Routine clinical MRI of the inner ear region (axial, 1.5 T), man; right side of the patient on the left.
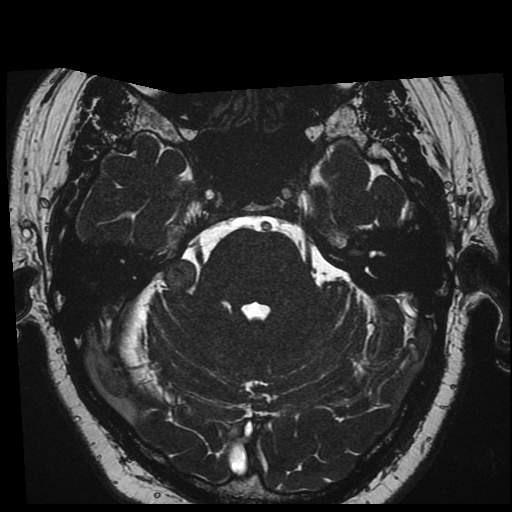
Slice 37 of 64, heavily T2-weighted 3D FIESTA (0.5 mm spacing, numbered from below).
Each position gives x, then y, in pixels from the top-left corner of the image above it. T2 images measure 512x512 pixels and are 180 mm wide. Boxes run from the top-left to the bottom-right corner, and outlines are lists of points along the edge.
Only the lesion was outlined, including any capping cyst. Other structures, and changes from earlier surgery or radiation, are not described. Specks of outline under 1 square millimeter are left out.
There is a right-sided vestibular schwannoma (acoustic neuroma), outline [174,261], [168,264], [165,268], [165,283], [169,288], [175,291], [183,291], [194,283], [196,278], [196,272], [191,263], [187,261]. Longest in-plane diameter 12 mm, perpendicular width 11 mm. Its signal is lower than that of CSF on this sequence.
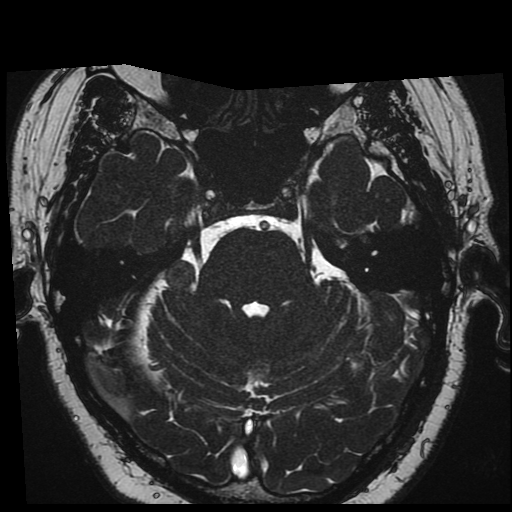
Slice 39 of 64, 1 mm higher.
Tumor: outline [177,261], [173,263], [172,266], [167,271], [166,281], [167,283], [169,283], [172,287], [176,289], [185,289], [192,285], [195,279], [195,270], [192,264], [185,263], [183,261]. Longest in-plane diameter 11 mm, perpendicular width 10 mm. It is darker than the cerebrospinal fluid.
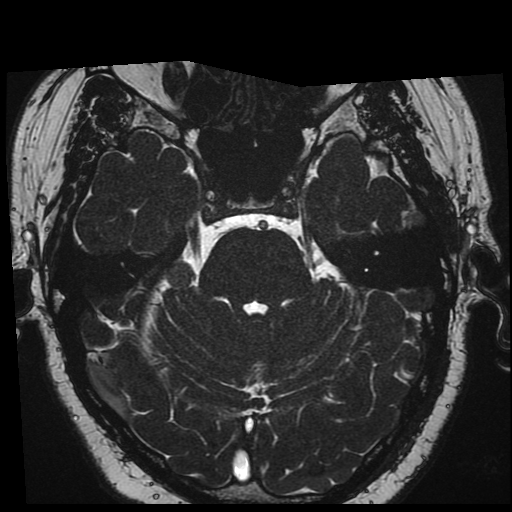
Slice 41 of 64, 1 mm higher.
Tumor: outline [174,262], [174,263], [172,263], [171,267], [168,270], [167,280], [172,285], [172,287], [174,287], [174,288], [183,288], [183,287], [187,286], [191,280], [190,270], [189,270], [187,264], [185,264], [183,262]. Longest in-plane diameter 9.6 mm, perpendicular width 8.7 mm.
These levels pass through the upper part of the tumor, which is 16 mm tall in all.